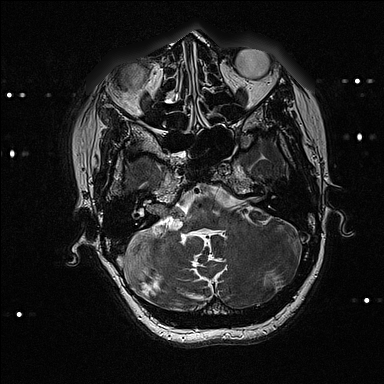
Stereotactic planning MRI (1.5 T), axial, 46-year-old woman. Standard radiological display.
T2-weighted 3D turbo spin-echo, slice 24 of 40 (counted upward, 1.5 mm apart).
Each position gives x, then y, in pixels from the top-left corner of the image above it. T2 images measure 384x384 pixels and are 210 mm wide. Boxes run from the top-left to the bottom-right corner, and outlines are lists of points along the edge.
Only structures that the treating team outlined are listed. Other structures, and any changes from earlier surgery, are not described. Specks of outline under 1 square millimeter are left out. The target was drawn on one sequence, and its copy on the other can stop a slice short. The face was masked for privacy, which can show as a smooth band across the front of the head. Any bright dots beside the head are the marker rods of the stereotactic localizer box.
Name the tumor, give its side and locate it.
There is a right-sided vestibular schwannoma, outline (185 217), (181 219), (176 220), (166 218), (163 220), (160 219), (160 216), (150 213), (147 209), (149 206), (153 204), (162 205), (166 207), (171 208), (175 206), (179 206), (184 211). Longest in-plane diameter 21 mm, perpendicular width 8.9 mm. It is darker than the cerebrospinal fluid.
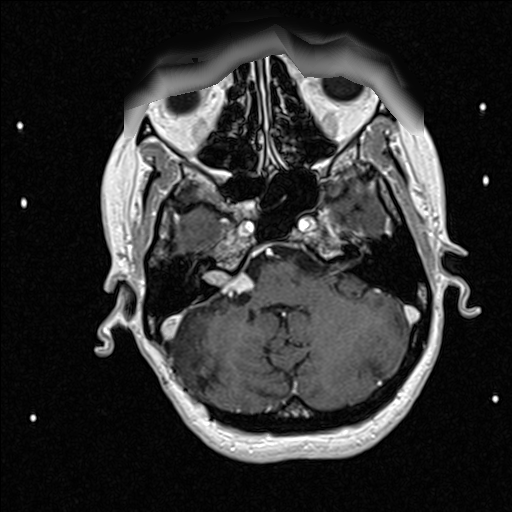
Nearly the same level, contrast-enhanced T1-weighted, slice 36/120.
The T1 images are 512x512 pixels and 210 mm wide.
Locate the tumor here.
The tumor on this image: outline (253 289), (252 290), (243 292), (228 291), (224 293), (222 292), (222 288), (208 283), (202 278), (205 274), (212 271), (222 272), (231 277), (235 278), (239 274), (245 274), (253 281). Longest in-plane diameter 21 mm, perpendicular width 9.2 mm. It enhances and is brighter than brain.
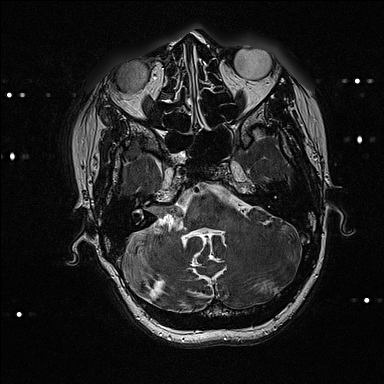
T2-weighted 3D turbo spin-echo, one slice higher (25/40).
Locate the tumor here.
The tumor on this image: outline (185 213), (184 216), (181 219), (174 218), (167 216), (163 218), (156 215), (150 211), (149 209), (152 206), (168 206), (173 204), (177 205), (182 209). Longest in-plane diameter 20 mm, perpendicular width 8 mm.
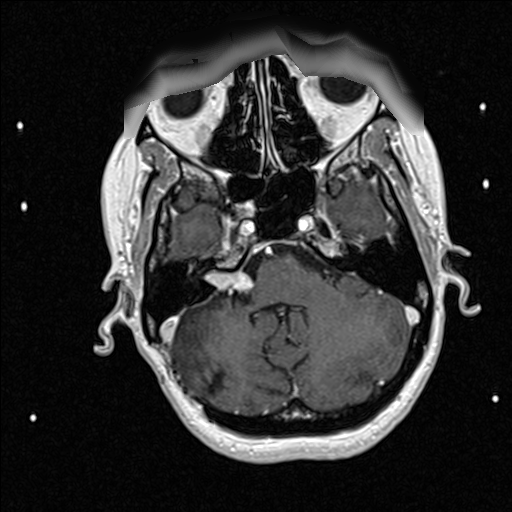
Nearly the same level, contrast-enhanced T1-weighted, slice 37/120.
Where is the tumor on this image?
The tumor on this image: outline (255 284), (254 287), (248 291), (238 291), (231 288), (225 290), (216 288), (205 280), (204 278), (205 275), (209 273), (233 273), (237 272), (243 272), (250 278). Longest in-plane diameter 21 mm, perpendicular width 8.3 mm. The lesion enhances fairly homogeneously.
Largest axial size 21 x 9.2 mm, craniocaudal extent 12 mm, volume 0.81 cm³ (from the T1 outlines on all slices).